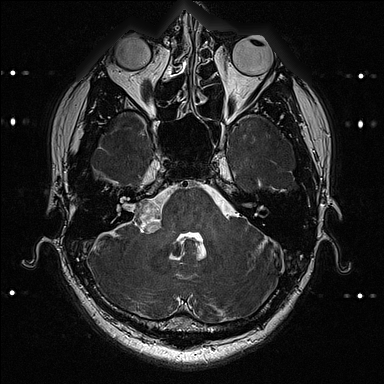
34-year-old man. Axial 1.5 T MRI through the skull base and posterior fossa, done to plan Gamma Knife treatment; right side of the patient on the left.
High-resolution T2-weighted image, slice 19/40 from the bottom; slice spacing 1.5 mm.
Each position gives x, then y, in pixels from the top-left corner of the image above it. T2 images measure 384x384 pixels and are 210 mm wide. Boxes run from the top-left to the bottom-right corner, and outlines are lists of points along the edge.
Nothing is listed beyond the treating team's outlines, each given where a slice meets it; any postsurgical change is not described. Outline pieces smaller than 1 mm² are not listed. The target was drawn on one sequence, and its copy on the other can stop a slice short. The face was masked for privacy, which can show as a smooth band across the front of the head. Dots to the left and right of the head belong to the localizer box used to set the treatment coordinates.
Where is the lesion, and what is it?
There is a right-sided vestibular schwannoma, box (x1=133 y1=198 x2=162 y2=234). On this slice it is 20 mm along its longest axis and 15 mm across.
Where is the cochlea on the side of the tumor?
Right cochlea: box (x1=120 y1=196 x2=130 y2=203).
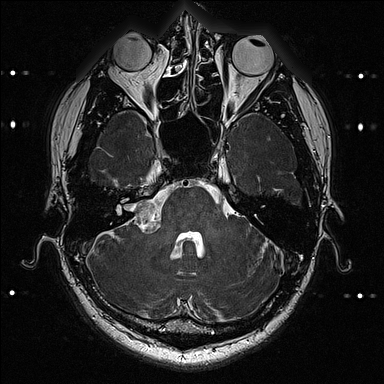
Slice 20 of 40, high-resolution T2-weighted.
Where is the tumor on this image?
Tumor: box (x1=134 y1=200 x2=161 y2=233). On this slice it is 19 mm along its longest axis and 14 mm across.
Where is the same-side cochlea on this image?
Right cochlea: box (x1=120 y1=198 x2=129 y2=203).
These levels pass through the middle part of a right vestibular schwannoma that spans 15 mm from bottom to top.
At their closest over all slices, the outlines of the tumor and the cochlea are 3.9 mm apart.